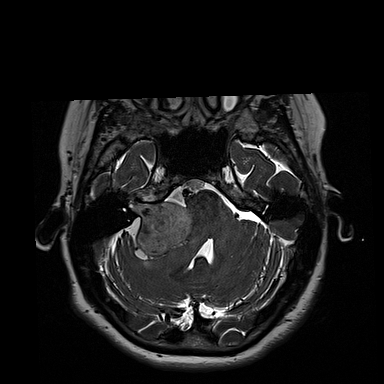
Routine clinical MRI of the inner ear region (axial, 3 T), female patient; right side of the patient on the left.
High-resolution T2-weighted (SPACE), slice 50 of 88 (counted upward, 0.5 mm apart).
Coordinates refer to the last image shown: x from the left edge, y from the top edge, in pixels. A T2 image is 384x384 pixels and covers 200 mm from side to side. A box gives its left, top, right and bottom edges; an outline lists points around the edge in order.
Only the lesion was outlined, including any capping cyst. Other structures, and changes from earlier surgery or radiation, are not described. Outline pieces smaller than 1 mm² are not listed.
Right acoustic neuroma (vestibular schwannoma): outline (191 211), (173 203), (134 205), (133 210), (139 213), (139 217), (134 220), (129 236), (137 244), (136 256), (140 259), (159 256), (172 246), (186 241), (194 230). Longest in-plane diameter 37 mm, perpendicular width 32 mm. Compared with the bright fluid it appears gray.
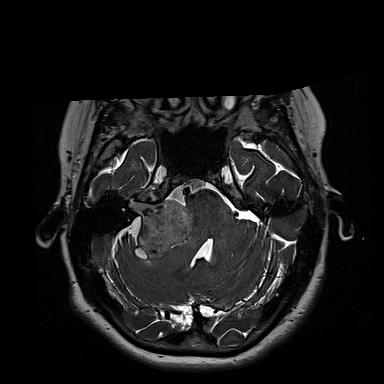
Slice 52 of 88, 1 mm higher.
Tumor: outline (190 211), (176 200), (166 200), (160 205), (133 202), (131 207), (140 212), (140 216), (133 220), (133 228), (138 234), (140 248), (135 250), (135 255), (140 258), (165 255), (171 244), (183 240), (191 232), (192 215). Longest in-plane diameter 37 mm, perpendicular width 32 mm. Compared with the bright fluid it appears gray.
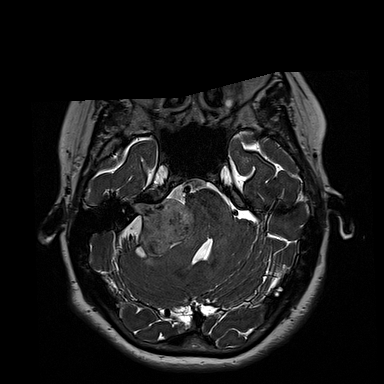
Slice 54 of 88, 1 mm higher.
Tumor: outline (191 209), (176 200), (163 200), (154 205), (136 204), (134 210), (142 213), (142 216), (133 224), (133 229), (140 233), (139 247), (135 249), (135 254), (140 258), (157 257), (167 252), (177 240), (191 236), (196 215). Longest in-plane diameter 38 mm, perpendicular width 30 mm. Its signal is lower than that of CSF on this sequence.
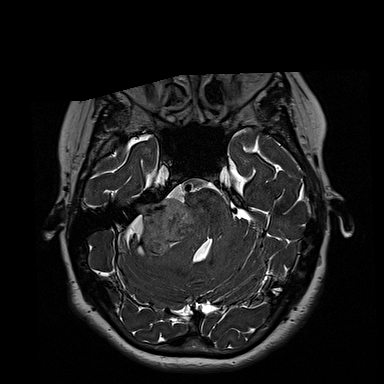
Slice 56 of 88, 1 mm higher.
Tumor: outline (193 210), (175 198), (166 198), (157 204), (137 204), (139 217), (132 223), (132 227), (144 238), (144 246), (138 248), (138 254), (142 256), (144 252), (162 255), (171 243), (179 242), (188 236), (195 223). Longest in-plane diameter 37 mm, perpendicular width 30 mm.
These levels pass through the middle part of the tumor, which is 34 mm tall in all.